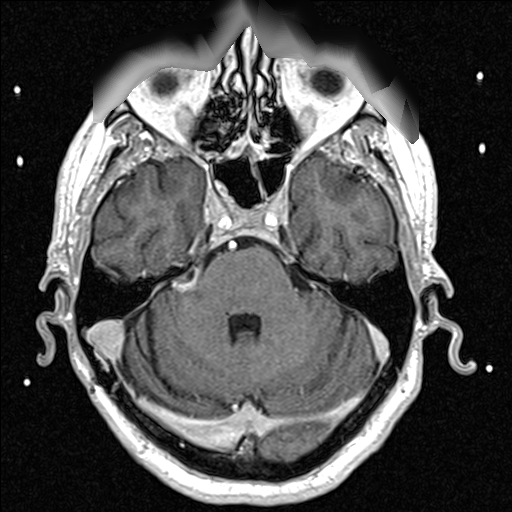
MRI through the posterior fossa, axial plane, 1.5 T. 74-year-old man; planning study for stereotactic radiosurgery. Anterior is up and the patient's left is on the viewer's right.
T1-weighted with contrast image, slice 39/120 from the bottom; slice spacing 1.5 mm.
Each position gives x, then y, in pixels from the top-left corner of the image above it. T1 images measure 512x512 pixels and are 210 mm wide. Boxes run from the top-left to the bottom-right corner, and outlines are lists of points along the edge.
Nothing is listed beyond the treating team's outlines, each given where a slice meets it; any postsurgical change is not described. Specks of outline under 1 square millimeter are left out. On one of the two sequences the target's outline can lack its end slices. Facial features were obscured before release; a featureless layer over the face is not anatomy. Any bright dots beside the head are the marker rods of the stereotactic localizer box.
Right vestibular schwannoma: box left=175, top=266, right=200, bottom=293. On this slice it is 13 mm along its longest axis and 8.3 mm across. A large part of the lesion stays dark after contrast.
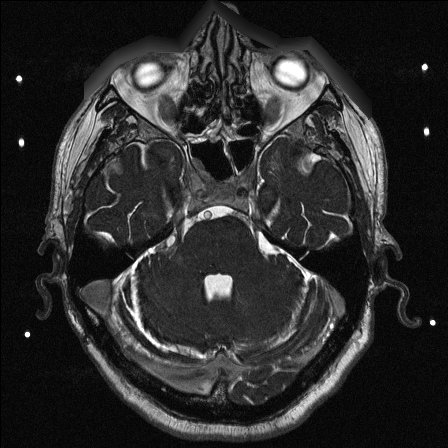
CISS image at about the same level (slice 33 of 80).
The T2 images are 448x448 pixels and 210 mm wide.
Tumor: box left=159, top=236, right=178, bottom=255. On this slice it is 11 mm along its longest axis and 7 mm across.
This level passes through the upper part of the tumor, which is 20 mm tall in all.